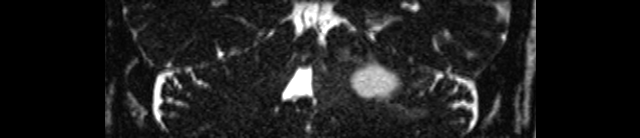
Routine clinical MRI of the inner ear region (coronal, 1.5 T), man; right side of the patient on the left. These are multiplanar reformats.
T2-weighted 3D SPACE, slice 91 of 100 (counted from the front, 0.4 mm apart).
FINDINGS:
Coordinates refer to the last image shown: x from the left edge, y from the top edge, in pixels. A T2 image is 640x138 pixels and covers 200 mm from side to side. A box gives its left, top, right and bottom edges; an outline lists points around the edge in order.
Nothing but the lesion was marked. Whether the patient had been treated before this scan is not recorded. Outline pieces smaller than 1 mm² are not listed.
There is a left-sided vestibular schwannoma, outline [346,85], [349,92], [361,98], [389,99], [391,94], [403,89], [402,84], [405,77], [396,68], [389,68], [381,62], [363,62], [359,68], [355,69], [355,73], [348,77], [350,83]. It measures 19 x 13 mm on this slice (longest diameter and the width at right angles to it). Compared with the bright fluid it appears gray.
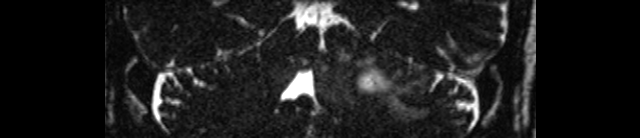
Slice 94 of 100, 1.2 mm further back.
Tumor: outline [352,85], [352,88], [354,88], [355,92], [380,94], [397,89], [396,81], [398,77], [395,76], [395,74], [386,74], [384,72], [384,68], [366,68], [367,73], [365,75], [359,75], [357,77], [354,77], [354,83]. It measures 15 x 8.9 mm on this slice (longest diameter and the width at right angles to it). Compared with the bright fluid it appears gray.
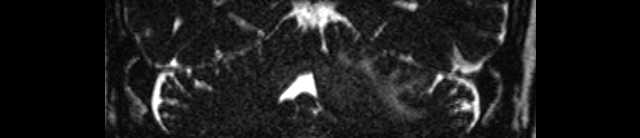
Slice 97 of 100, 1.2 mm further back.
Tumor: box {"left": 360, "top": 79, "right": 389, "bottom": 92}. It measures 9.1 x 4.8 mm on this slice (longest diameter and the width at right angles to it).
Summary:
These levels pass through the back part of a left vestibular schwannoma that spans 34 mm from front to back.